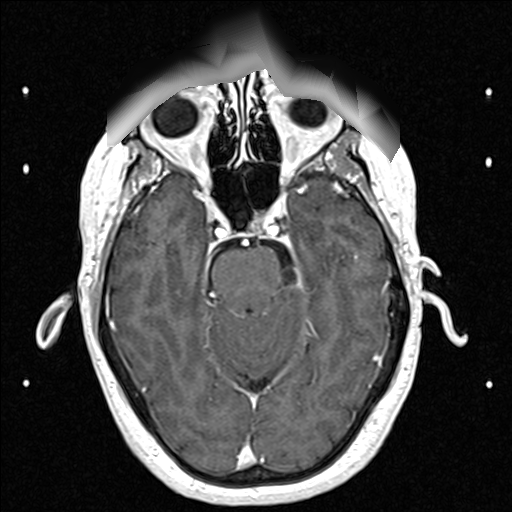
63-year-old female patient. Axial 1.5 T MRI through the skull base and posterior fossa, done to plan Gamma Knife treatment; right side of the patient on the left.
Post-gadolinium T1-weighted image, slice 50/120 from the bottom; slice spacing 1.5 mm.
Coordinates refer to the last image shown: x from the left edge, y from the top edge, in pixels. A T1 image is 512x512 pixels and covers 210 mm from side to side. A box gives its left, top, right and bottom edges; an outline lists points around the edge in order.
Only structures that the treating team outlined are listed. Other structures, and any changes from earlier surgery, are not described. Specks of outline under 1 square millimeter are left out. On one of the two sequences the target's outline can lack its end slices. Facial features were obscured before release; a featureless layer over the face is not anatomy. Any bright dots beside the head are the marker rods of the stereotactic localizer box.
Left acoustic neuroma (vestibular schwannoma): outline [293,266], [301,272], [303,277], [302,285], [301,287], [297,290], [284,289], [280,286], [278,282], [279,273], [282,268], [289,266]. On this slice it is 11 mm along its longest axis and 10 mm across. Much of its interior does not enhance and looks cystic.
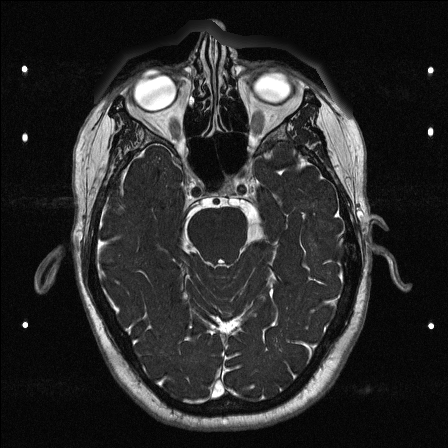
CISS image at about the same level (slice 51 of 80).
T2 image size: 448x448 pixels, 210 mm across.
Schwannoma, outline [265,228], [267,232], [267,237], [265,241], [261,243], [254,243], [250,242], [248,240], [247,236], [247,232], [250,225], [259,222]. On this slice it is 10 mm along its longest axis and 9.8 mm across.
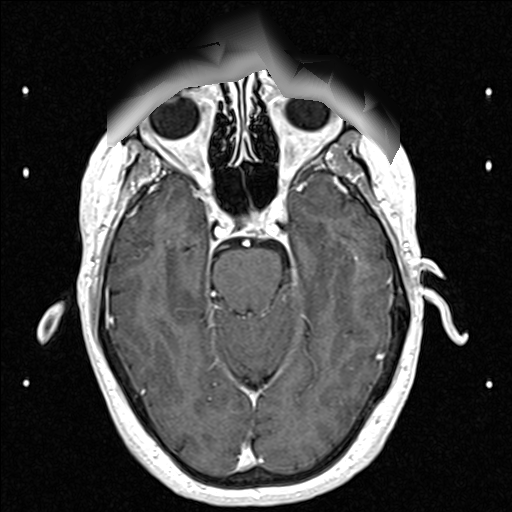
Next slice up, post-gadolinium T1-weighted (51 of 120).
Schwannoma, outline [291,268], [294,270], [296,273], [297,284], [294,287], [284,288], [282,286], [285,272]. On this slice it is 8.6 mm along its longest axis and 6.3 mm across. This slice clips the upper edge of the tumor.
These levels pass through the upper part of the tumor, which is 28 mm tall in all.